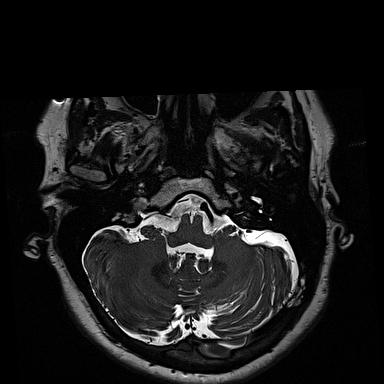
Axial MRI of the internal auditory canals at 3 T in a female patient, from routine clinical care. The patient's right is on the left of the image.
Heavily T2-weighted image, slice 20/60 from the bottom; slice spacing 0.5 mm.
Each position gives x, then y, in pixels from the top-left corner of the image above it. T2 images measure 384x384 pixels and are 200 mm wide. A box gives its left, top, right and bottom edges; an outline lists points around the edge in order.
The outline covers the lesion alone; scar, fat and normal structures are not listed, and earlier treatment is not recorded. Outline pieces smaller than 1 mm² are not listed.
Right vestibular schwannoma: outline (x=136, y=199), (x=133, y=199), (x=133, y=208), (x=132, y=208), (x=132, y=211), (x=130, y=212), (x=130, y=216), (x=134, y=216), (x=136, y=214), (x=136, y=212), (x=139, y=209), (x=142, y=208), (x=142, y=203), (x=137, y=201). On this slice it is 9.3 mm along its longest axis and 5.9 mm across. Its signal is lower than that of CSF on this sequence. The tumor's outline begins on this slice and continues upward.
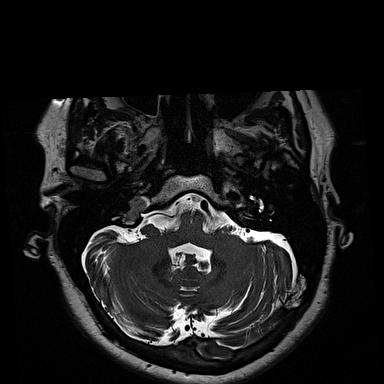
Slice 22 of 60.
The tumor on this image: outline (x=144, y=199), (x=142, y=199), (x=141, y=197), (x=136, y=197), (x=136, y=196), (x=134, y=196), (x=131, y=199), (x=130, y=208), (x=129, y=208), (x=129, y=210), (x=126, y=211), (x=126, y=220), (x=127, y=221), (x=135, y=221), (x=138, y=217), (x=138, y=213), (x=145, y=209), (x=145, y=207), (x=147, y=206), (x=147, y=203). On this slice it is 14 mm along its longest axis and 8.9 mm across. It is darker than the cerebrospinal fluid.
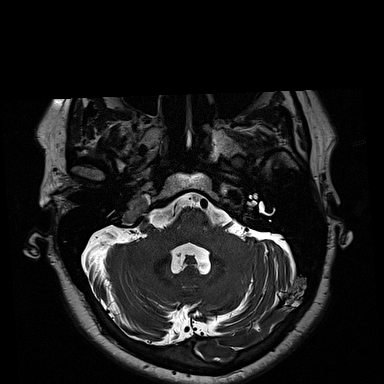
Slice 24 of 60.
The tumor on this image: outline (x=141, y=193), (x=135, y=194), (x=133, y=198), (x=129, y=201), (x=128, y=210), (x=123, y=214), (x=124, y=222), (x=133, y=223), (x=138, y=219), (x=138, y=216), (x=140, y=214), (x=143, y=214), (x=147, y=210), (x=148, y=200), (x=145, y=197), (x=143, y=197). On this slice it is 17 mm along its longest axis and 10 mm across.
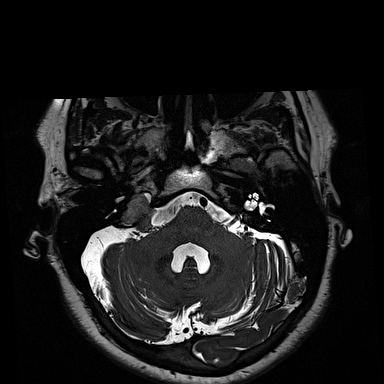
Slice 26 of 60.
The tumor on this image: outline (x=135, y=194), (x=128, y=201), (x=127, y=208), (x=124, y=211), (x=121, y=219), (x=123, y=220), (x=123, y=223), (x=130, y=224), (x=131, y=226), (x=136, y=227), (x=142, y=233), (x=147, y=233), (x=151, y=230), (x=151, y=217), (x=153, y=216), (x=154, y=210), (x=153, y=207), (x=151, y=207), (x=150, y=201), (x=145, y=194). On this slice it is 21 mm along its longest axis and 18 mm across.
These levels pass through the lower part of the tumor, which is 18 mm tall in all.